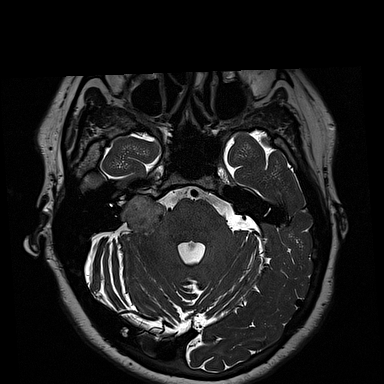
Axial 3 T MRI through the temporal bones and posterior fossa of a woman; standard radiological display.
Heavily T2-weighted, slice 39 of 60 (counted upward, 0.5 mm apart).
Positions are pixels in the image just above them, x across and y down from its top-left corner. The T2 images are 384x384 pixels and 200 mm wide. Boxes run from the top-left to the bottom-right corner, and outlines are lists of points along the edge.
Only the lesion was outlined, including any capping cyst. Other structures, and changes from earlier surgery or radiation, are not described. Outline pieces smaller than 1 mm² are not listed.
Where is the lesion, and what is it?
Vestibular schwannoma on the right, box (x1=121 y1=195 x2=166 y2=235). Longest in-plane diameter 24 mm, perpendicular width 22 mm. Compared with the bright fluid it appears gray.
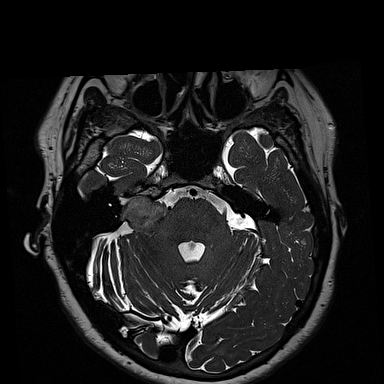
Slice 41 of 60, 1 mm higher.
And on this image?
Schwannoma, box (x1=122 y1=198 x2=166 y2=235). Longest in-plane diameter 24 mm, perpendicular width 21 mm. Its signal is lower than that of CSF on this sequence.
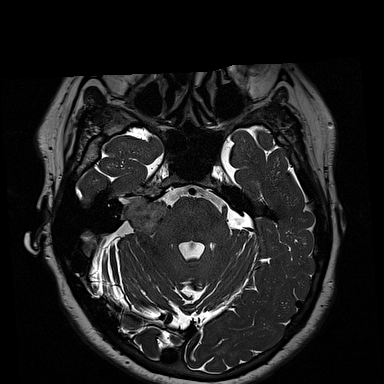
Slice 43 of 60, 1 mm higher.
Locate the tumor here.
Schwannoma, box (x1=125 y1=198 x2=168 y2=236). Longest in-plane diameter 23 mm, perpendicular width 20 mm. Its signal is lower than that of CSF on this sequence.
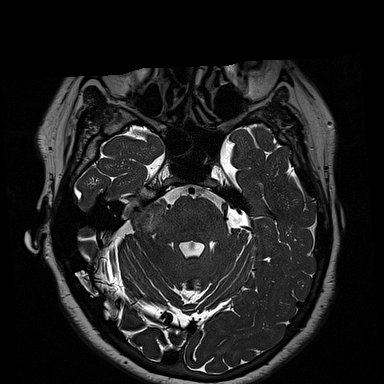
Slice 45 of 60, 1 mm higher.
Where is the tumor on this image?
Schwannoma, box (x1=125 y1=201 x2=166 y2=233). Longest in-plane diameter 22 mm, perpendicular width 18 mm. Compared with the bright fluid it appears gray.
These levels pass through the middle part of a right vestibular schwannoma that spans 18 mm from bottom to top.